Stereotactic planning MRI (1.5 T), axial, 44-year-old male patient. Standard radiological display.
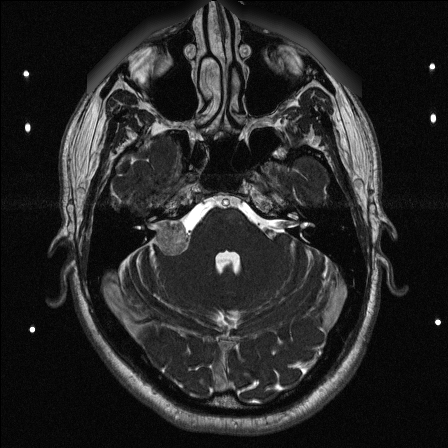
Heavily T2-weighted 3D CISS, slice 28 of 80 (counted upward, 1.5 mm apart).
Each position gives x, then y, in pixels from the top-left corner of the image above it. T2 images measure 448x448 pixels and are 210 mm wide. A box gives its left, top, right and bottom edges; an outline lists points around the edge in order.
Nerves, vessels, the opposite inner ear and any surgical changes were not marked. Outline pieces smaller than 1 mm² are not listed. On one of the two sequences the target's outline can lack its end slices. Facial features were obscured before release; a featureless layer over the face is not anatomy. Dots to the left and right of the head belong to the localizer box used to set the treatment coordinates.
On the patient's right side there is a vestibular schwannoma (acoustic neuroma): outline (184,251), (175,255), (164,253), (157,242), (157,231), (155,228), (155,223), (167,220), (178,220), (181,222), (187,234), (187,244). Longest in-plane diameter 19 mm, perpendicular width 16 mm. It is darker than the cerebrospinal fluid.
Right cochlea: box (x1=149 y1=216 x2=156 y2=221).
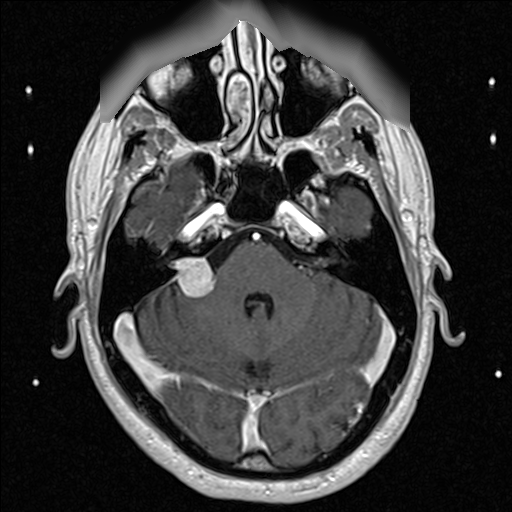
The matching post-gadolinium T1-weighted slice (35 of 120).
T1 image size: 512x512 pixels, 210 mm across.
Schwannoma, outline (209,292), (199,297), (186,295), (178,282), (179,270), (174,267), (175,261), (189,258), (202,258), (206,260), (213,274), (213,285). Longest in-plane diameter 19 mm, perpendicular width 16 mm. Enhancement is strong and mostly uniform.
Right cochlea: box (x1=167 y1=252 x2=178 y2=259).
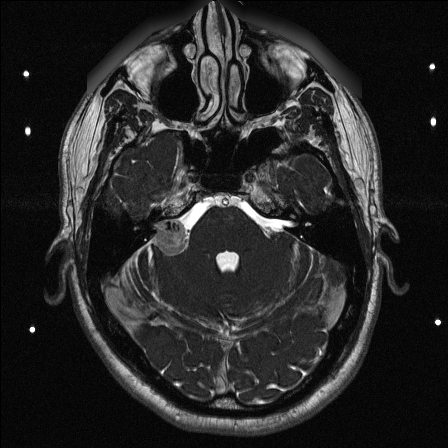
Heavily T2-weighted 3D CISS, one slice higher (29/80).
Schwannoma, outline (183,251), (178,254), (171,255), (167,255), (163,252), (158,245), (156,238), (159,232), (157,224), (170,219), (177,219), (180,220), (184,226), (186,233), (186,247). Longest in-plane diameter 18 mm, perpendicular width 16 mm. It is darker than the cerebrospinal fluid.
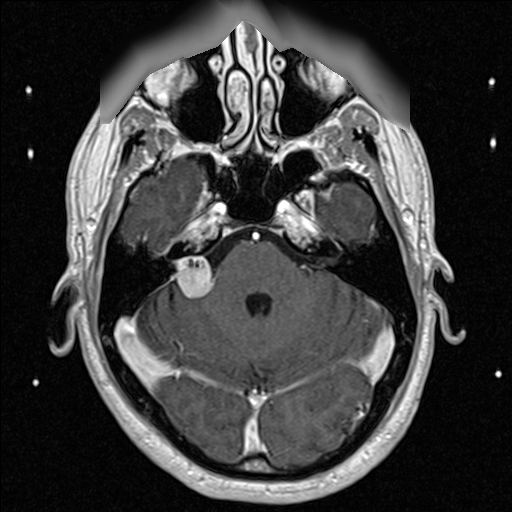
The matching post-gadolinium T1-weighted slice (36 of 120).
Schwannoma, outline (209,291), (202,296), (192,298), (187,296), (177,279), (178,272), (175,261), (190,256), (204,257), (210,266), (212,274), (212,286). Longest in-plane diameter 19 mm, perpendicular width 17 mm. It is bright after contrast.
Largest axial size 19 x 16 mm, craniocaudal extent 15 mm, volume 2.0 cm³ (from the T1 outlines on all slices).
The shortest distance from the tumor to the cochlea, over all slices, is 1.5 mm.